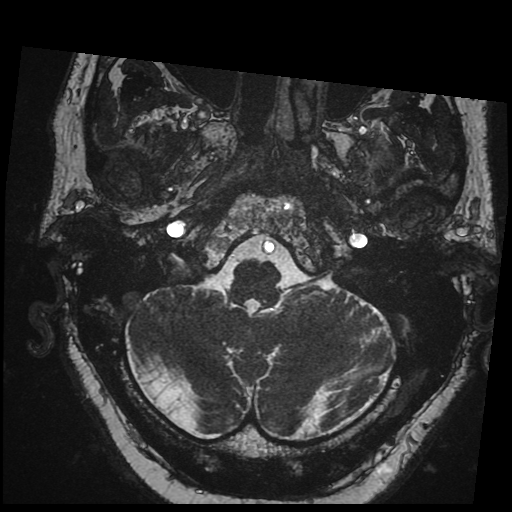
Routine clinical MRI of the inner ear region (axial, 1.5 T), male patient; right side of the patient on the left.
Slice 11 of 64, FIESTA (0.5 mm spacing, numbered from below).
Findings:
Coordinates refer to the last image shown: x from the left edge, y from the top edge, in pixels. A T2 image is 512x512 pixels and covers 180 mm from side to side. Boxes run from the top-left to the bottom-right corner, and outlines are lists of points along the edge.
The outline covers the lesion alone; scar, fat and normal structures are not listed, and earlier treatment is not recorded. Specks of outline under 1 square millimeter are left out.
Vestibular schwannoma on the left, box left=291, top=290, right=328, bottom=309. It measures 14 x 6 mm on this slice (longest diameter and the width at right angles to it). It is darker than the cerebrospinal fluid. The tumor's outline begins on this slice and continues upward.
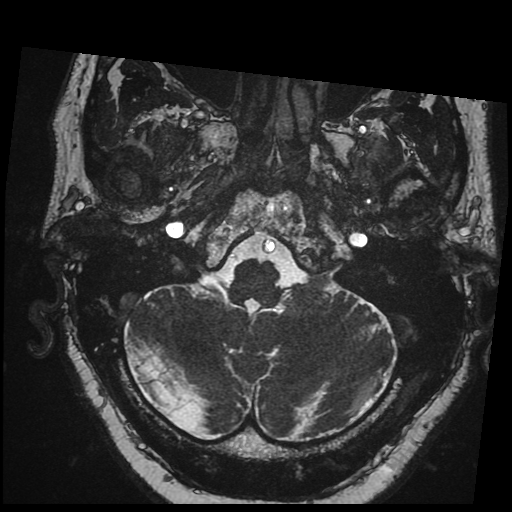
1 mm higher: slice 13/64.
The tumor on this image: box left=284, top=274, right=331, bottom=316. It measures 18 x 13 mm on this slice (longest diameter and the width at right angles to it). It is darker than the cerebrospinal fluid.
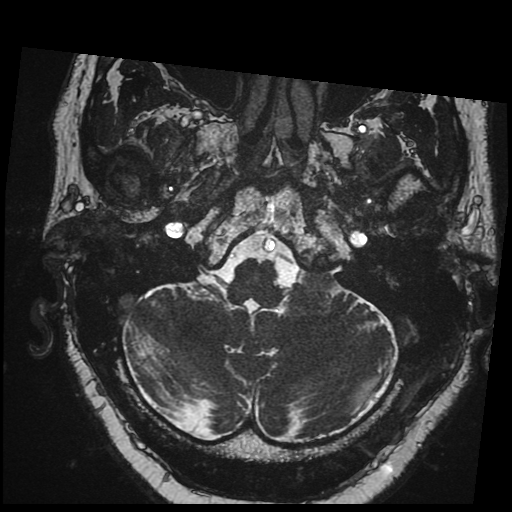
1 mm higher: slice 15/64.
The tumor on this image: box left=290, top=273, right=334, bottom=318. It measures 20 x 15 mm on this slice (longest diameter and the width at right angles to it). Compared with the bright fluid it appears gray.
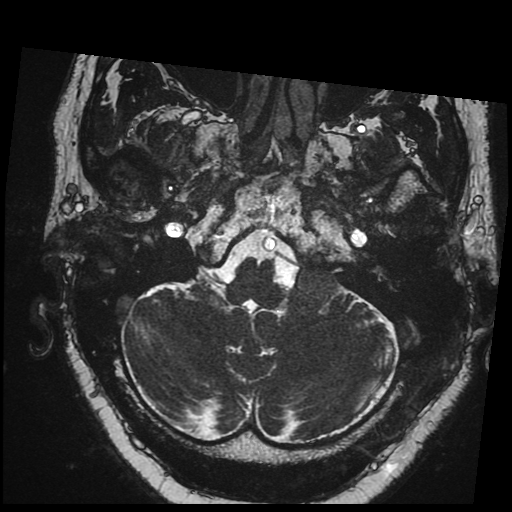
1 mm higher: slice 17/64.
The tumor on this image: box left=290, top=269, right=338, bottom=318. It measures 21 x 15 mm on this slice (longest diameter and the width at right angles to it). It is darker than the cerebrospinal fluid.
IMPRESSION:
These levels pass through the lower part of the tumor, which is 26 mm tall in all.